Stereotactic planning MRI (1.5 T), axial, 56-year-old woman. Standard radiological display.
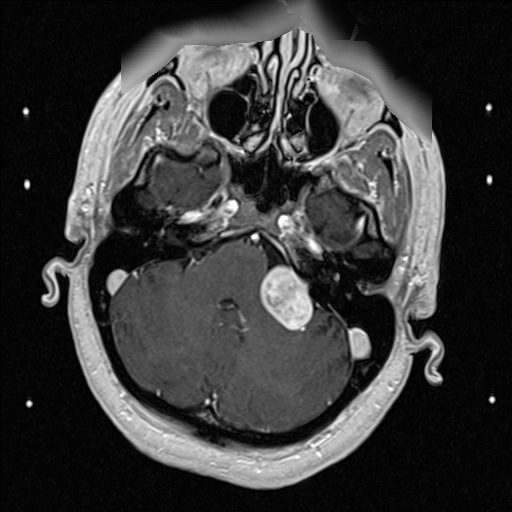
Contrast-enhanced T1-weighted 3D gradient-echo image, slice 35/120 from the bottom; slice spacing 1.5 mm.
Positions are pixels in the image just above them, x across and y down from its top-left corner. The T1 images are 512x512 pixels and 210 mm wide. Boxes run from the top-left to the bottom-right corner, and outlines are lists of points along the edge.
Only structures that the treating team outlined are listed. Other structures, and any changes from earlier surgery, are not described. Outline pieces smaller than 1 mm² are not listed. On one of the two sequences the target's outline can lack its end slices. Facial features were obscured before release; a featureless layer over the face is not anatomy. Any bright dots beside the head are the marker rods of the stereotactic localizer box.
On the patient's left side there is a vestibular schwannoma: outline (299, 329), (289, 330), (268, 312), (262, 302), (260, 294), (262, 281), (276, 267), (292, 268), (307, 284), (313, 307), (312, 315), (309, 322). It measures 27 x 20 mm on this slice (longest diameter and the width at right angles to it). It is bright after contrast.
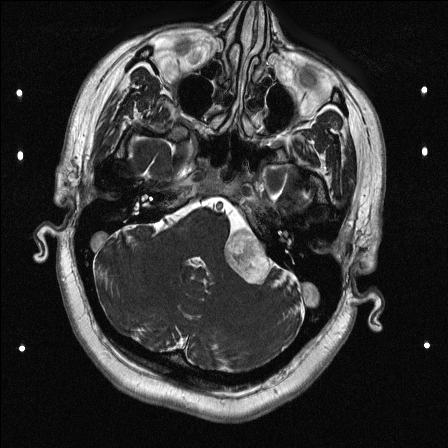
CISS image at about the same level (slice 38 of 80).
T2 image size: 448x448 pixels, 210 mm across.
The tumor on this image: outline (257, 283), (250, 284), (245, 281), (232, 269), (226, 260), (225, 253), (226, 242), (238, 230), (253, 232), (265, 248), (270, 264), (269, 271), (264, 279). It measures 27 x 19 mm on this slice (longest diameter and the width at right angles to it).
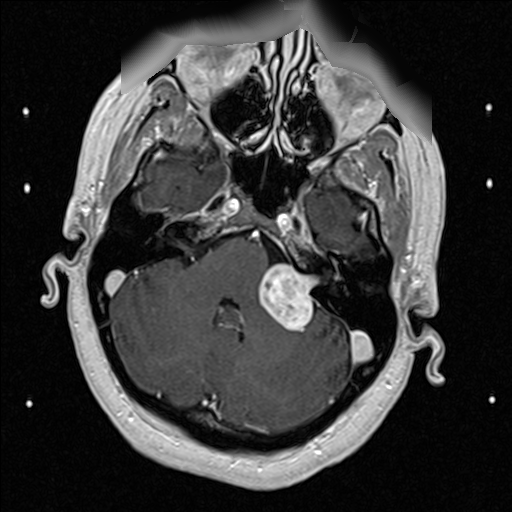
Contrast-enhanced T1-weighted 3D gradient-echo, one slice higher (36/120).
The tumor on this image: outline (298, 331), (284, 328), (260, 302), (260, 286), (263, 277), (276, 264), (292, 266), (299, 274), (318, 281), (309, 293), (313, 299), (311, 319). It measures 29 x 26 mm on this slice (longest diameter and the width at right angles to it).
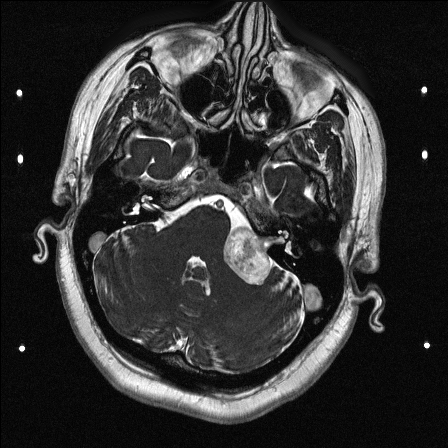
CISS image at about the same level (slice 39 of 80).
The tumor on this image: outline (258, 284), (245, 282), (224, 260), (224, 246), (226, 239), (238, 228), (252, 229), (259, 236), (271, 242), (271, 247), (266, 252), (270, 260), (269, 273), (263, 281). It measures 28 x 24 mm on this slice (longest diameter and the width at right angles to it).
These levels pass through the middle part of the tumor, which is 24 mm tall in all.